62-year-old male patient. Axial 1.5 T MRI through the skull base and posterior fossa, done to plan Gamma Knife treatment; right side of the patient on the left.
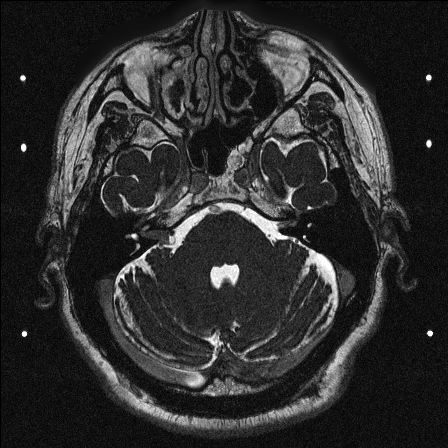
High-resolution T2-weighted (CISS) image, slice 41/80 from the bottom; slice spacing 1 mm.
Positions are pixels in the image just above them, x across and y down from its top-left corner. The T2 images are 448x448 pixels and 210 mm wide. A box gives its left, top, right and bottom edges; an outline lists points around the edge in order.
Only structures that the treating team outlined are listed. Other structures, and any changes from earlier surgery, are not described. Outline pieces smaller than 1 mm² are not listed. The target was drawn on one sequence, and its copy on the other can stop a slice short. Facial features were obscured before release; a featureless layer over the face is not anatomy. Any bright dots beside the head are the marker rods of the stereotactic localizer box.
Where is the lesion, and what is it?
Right vestibular schwannoma: outline (175, 240), (172, 244), (161, 244), (158, 240), (142, 236), (141, 235), (141, 233), (153, 229), (168, 231), (174, 236). On this slice it is 16 mm along its longest axis and 6.9 mm across.
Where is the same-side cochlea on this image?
Cochlea on the right, box [142, 225, 149, 231].
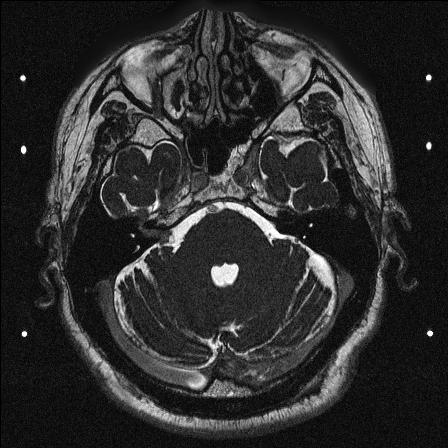
High-resolution T2-weighted (CISS), one slice higher (42/80).
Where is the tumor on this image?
Tumor: outline (174, 241), (172, 243), (162, 243), (156, 240), (156, 238), (148, 236), (148, 235), (144, 233), (145, 231), (152, 229), (170, 231), (174, 238). On this slice it is 15 mm along its longest axis and 6.5 mm across.
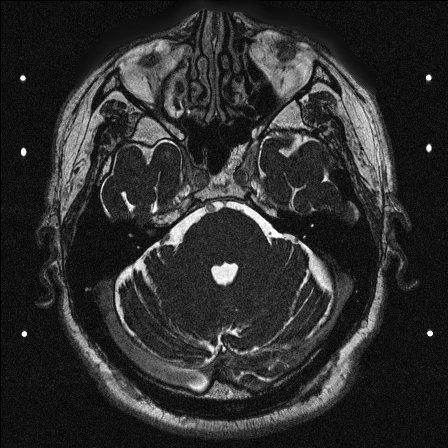
High-resolution T2-weighted (CISS), one slice higher (43/80).
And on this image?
Tumor: box [157, 232, 171, 242]. On this slice it is 7.1 mm along its longest axis and 4.7 mm across.
These levels pass through the upper part of the tumor, which is 7 mm tall in all.
Over all slices, the tumor's outline comes within 1 mm of the cochlea's.